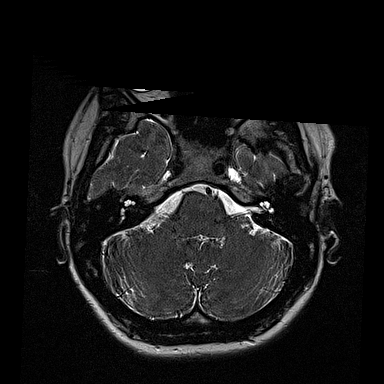
Routine MRI of the internal auditory meatuses and cerebellopontine angles, axial plane, 3 T, woman. The patient's left is on the viewer's right.
Slice 20 of 52, heavily T2-weighted (0.5 mm spacing, numbered from below).
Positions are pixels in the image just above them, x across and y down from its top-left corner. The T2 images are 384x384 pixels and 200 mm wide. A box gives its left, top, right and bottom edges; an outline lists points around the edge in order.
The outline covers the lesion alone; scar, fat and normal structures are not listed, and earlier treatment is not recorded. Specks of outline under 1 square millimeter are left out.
There is a right-sided vestibular schwannoma, box {"x1": 129, "y1": 206, "x2": 143, "y2": 214}. Longest in-plane diameter 8.1 mm, perpendicular width 4.1 mm. The tumor's outline begins on this slice and continues upward.
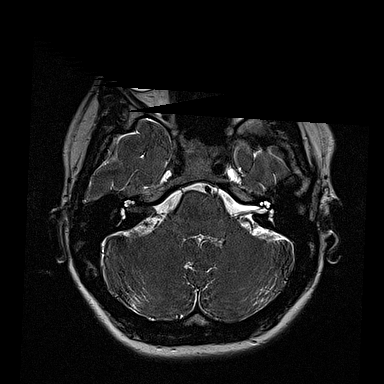
Slice 22 of 52, 1 mm higher.
Tumor: outline (129 206), (129 210), (131 210), (131 211), (141 213), (141 214), (145 214), (146 216), (157 216), (157 210), (155 210), (152 207). Longest in-plane diameter 15 mm, perpendicular width 5.5 mm. Its signal is lower than that of CSF on this sequence.
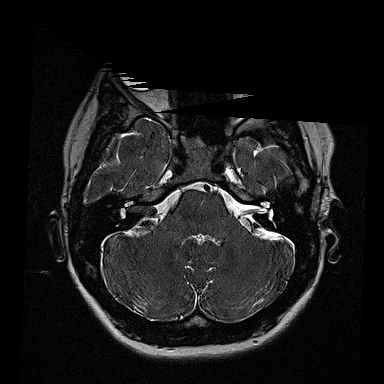
Slice 24 of 52, 1 mm higher.
Tumor: outline (127 209), (129 213), (141 213), (144 216), (149 216), (149 217), (156 217), (156 214), (157 214), (157 210), (154 207), (151 207), (151 206), (131 206), (131 207), (128 207), (128 209). Longest in-plane diameter 16 mm, perpendicular width 5.7 mm. Compared with the bright fluid it appears gray.
These levels pass through the lower part of the tumor, which is 5.5 mm tall in all.